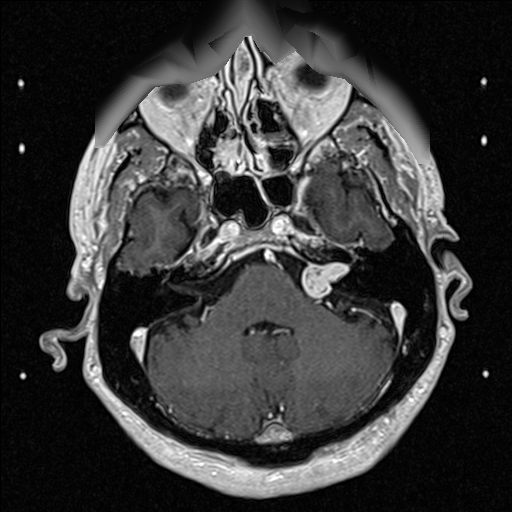
Stereotactic planning MRI (1.5 T), axial, 62-year-old male patient. Standard radiological display.
T1-weighted with contrast image, slice 37/120 from the bottom; slice spacing 1.5 mm.
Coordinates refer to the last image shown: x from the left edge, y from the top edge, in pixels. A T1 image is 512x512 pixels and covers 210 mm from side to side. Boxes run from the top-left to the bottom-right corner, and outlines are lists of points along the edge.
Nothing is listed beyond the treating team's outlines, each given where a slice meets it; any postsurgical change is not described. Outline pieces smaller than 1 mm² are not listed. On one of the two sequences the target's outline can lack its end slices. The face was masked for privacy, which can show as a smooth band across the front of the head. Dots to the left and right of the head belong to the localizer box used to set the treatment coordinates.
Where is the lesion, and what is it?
There is a left-sided vestibular schwannoma (acoustic neuroma), box {"x1": 301, "y1": 262, "x2": 350, "y2": 298}. On this slice it is 21 mm along its longest axis and 14 mm across. The lesion enhances.
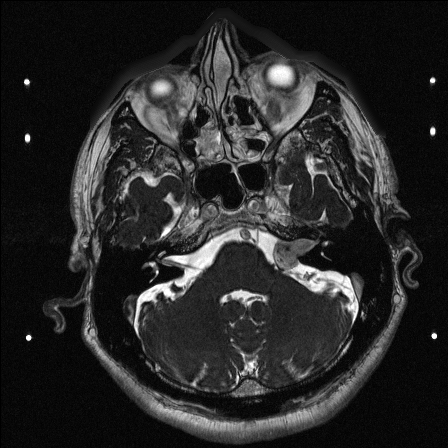
High-resolution T2-weighted (CISS) image at about the same level (slice 41 of 80).
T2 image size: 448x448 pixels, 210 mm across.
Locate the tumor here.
The tumor on this image: box {"x1": 273, "y1": 239, "x2": 315, "y2": 270}. On this slice it is 21 mm along its longest axis and 14 mm across. Its signal is lower than that of CSF on this sequence.
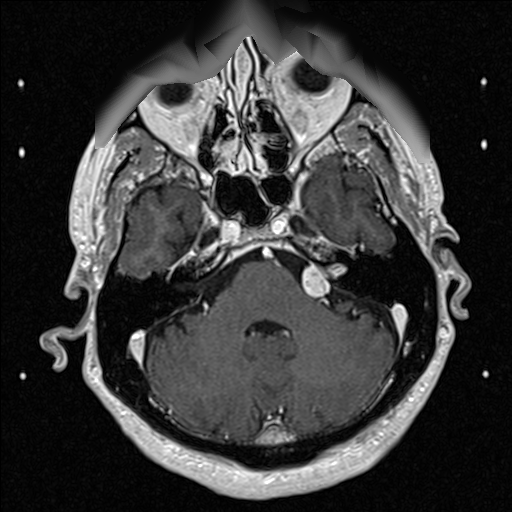
Next slice up, T1-weighted with contrast (38 of 120).
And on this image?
The tumor on this image: box {"x1": 302, "y1": 265, "x2": 345, "y2": 297}. On this slice it is 19 mm along its longest axis and 13 mm across. It enhances and is brighter than brain.
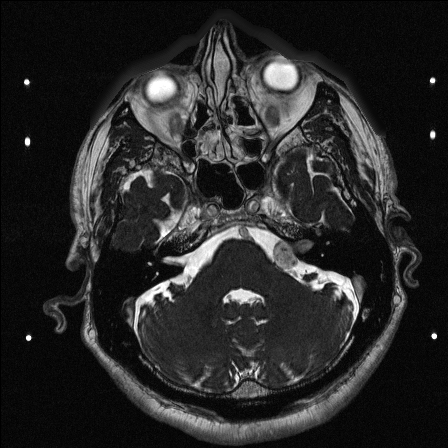
High-resolution T2-weighted (CISS) image at about the same level (slice 42 of 80).
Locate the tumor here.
The tumor on this image: box {"x1": 273, "y1": 240, "x2": 311, "y2": 269}. On this slice it is 19 mm along its longest axis and 14 mm across.
These levels pass through the middle part of a left vestibular schwannoma (acoustic neuroma) that spans 14 mm from bottom to top.